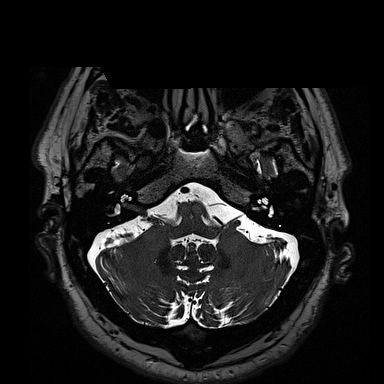
Axial 3 T MRI through the temporal bones and posterior fossa of a man; standard radiological display.
T2-weighted 3D SPACE, slice 22 of 60 (counted upward, 0.5 mm apart).
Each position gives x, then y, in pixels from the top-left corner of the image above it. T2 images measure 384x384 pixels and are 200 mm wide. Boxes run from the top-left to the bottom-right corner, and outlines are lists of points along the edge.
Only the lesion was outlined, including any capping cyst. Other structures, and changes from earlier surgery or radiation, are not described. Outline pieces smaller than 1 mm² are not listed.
On the patient's right side there is a vestibular schwannoma (acoustic neuroma): outline (x=123, y=203), (x=123, y=206), (x=125, y=208), (x=129, y=208), (x=129, y=209), (x=132, y=209), (x=133, y=211), (x=137, y=211), (x=137, y=212), (x=141, y=213), (x=143, y=216), (x=148, y=216), (x=148, y=213), (x=146, y=212), (x=145, y=209), (x=139, y=208), (x=133, y=204). On this slice it is 15 mm along its longest axis and 4.2 mm across. It is darker than the cerebrospinal fluid.
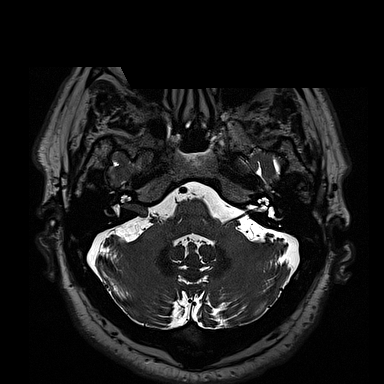
1 mm higher: slice 24/60.
Schwannoma, outline (x=124, y=205), (x=125, y=208), (x=136, y=212), (x=139, y=215), (x=139, y=217), (x=142, y=217), (x=142, y=218), (x=147, y=218), (x=148, y=217), (x=147, y=209), (x=140, y=204), (x=128, y=203), (x=128, y=204). On this slice it is 14 mm along its longest axis and 6.2 mm across. It is darker than the cerebrospinal fluid.
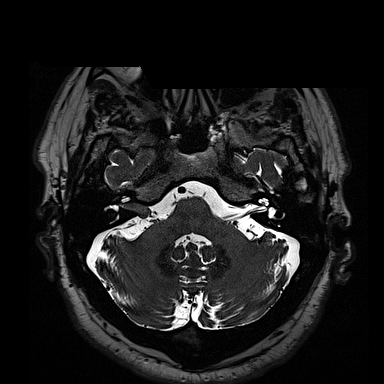
1 mm higher: slice 26/60.
Schwannoma, outline (x=124, y=204), (x=125, y=209), (x=135, y=211), (x=138, y=214), (x=138, y=216), (x=142, y=219), (x=146, y=219), (x=147, y=216), (x=150, y=214), (x=150, y=209), (x=148, y=209), (x=148, y=207), (x=144, y=207), (x=143, y=205), (x=140, y=205), (x=137, y=203). On this slice it is 14 mm along its longest axis and 6.9 mm across. Compared with the bright fluid it appears gray.
These levels pass through the middle part of the tumor, which is 8.5 mm tall in all.